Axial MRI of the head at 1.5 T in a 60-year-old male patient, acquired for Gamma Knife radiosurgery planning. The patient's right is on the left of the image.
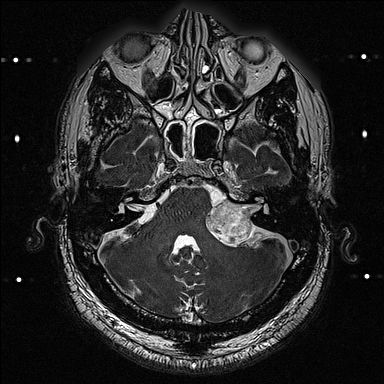
Slice 19 of 40, T2-weighted 3D turbo spin-echo (1.5 mm spacing, numbered from below).
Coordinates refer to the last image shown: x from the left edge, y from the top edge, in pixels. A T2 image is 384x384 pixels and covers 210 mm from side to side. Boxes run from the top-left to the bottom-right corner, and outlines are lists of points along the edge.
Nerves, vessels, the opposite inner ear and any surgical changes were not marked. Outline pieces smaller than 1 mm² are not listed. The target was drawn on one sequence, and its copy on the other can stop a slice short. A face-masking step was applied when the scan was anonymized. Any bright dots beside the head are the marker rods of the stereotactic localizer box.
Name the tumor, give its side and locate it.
Left vestibular schwannoma: outline [252, 209], [250, 218], [252, 223], [248, 237], [243, 240], [232, 244], [227, 243], [221, 241], [207, 228], [206, 216], [212, 207], [226, 199]. Longest in-plane diameter 27 mm, perpendicular width 25 mm.
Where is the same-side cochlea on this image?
Cochlea on the left, box left=255, top=197, right=264, bottom=203.
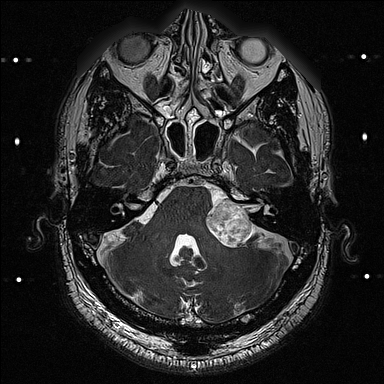
Next slice up, T2-weighted 3D turbo spin-echo (20 of 40).
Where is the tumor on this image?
Schwannoma, outline [253, 209], [248, 215], [251, 222], [248, 236], [243, 240], [232, 244], [221, 242], [209, 229], [205, 222], [206, 218], [212, 208], [227, 198], [244, 207]. Longest in-plane diameter 27 mm, perpendicular width 26 mm.
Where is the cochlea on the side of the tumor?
Cochlea on the left, box left=257, top=198, right=263, bottom=202.
These levels pass through the middle part of a left vestibular schwannoma that spans 27 mm from bottom to top.
The shortest distance from the tumor to the cochlea, over all slices, is 4.6 mm.